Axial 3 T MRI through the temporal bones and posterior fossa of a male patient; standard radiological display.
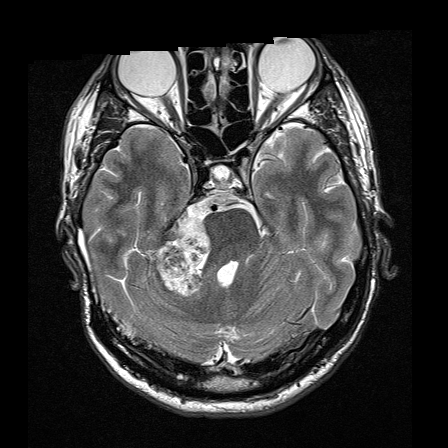
Slice 15 of 20, T2-weighted (2.2 mm spacing, numbered from below).
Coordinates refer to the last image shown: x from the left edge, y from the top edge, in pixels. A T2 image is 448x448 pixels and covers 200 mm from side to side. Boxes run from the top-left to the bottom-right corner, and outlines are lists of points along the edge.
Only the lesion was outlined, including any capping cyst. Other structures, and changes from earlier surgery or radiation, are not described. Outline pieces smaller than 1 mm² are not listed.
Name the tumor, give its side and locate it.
Right vestibular schwannoma: box (x1=156 y1=216 x2=211 y2=298). Longest in-plane diameter 37 mm, perpendicular width 24 mm.
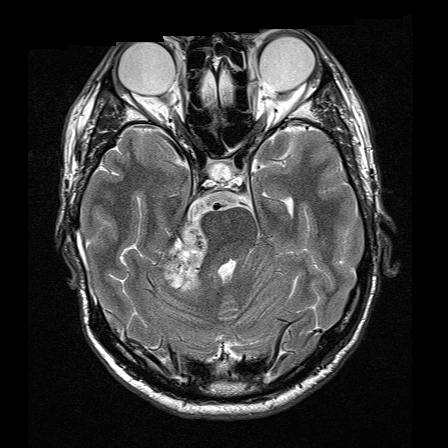
2.2 mm higher: slice 16/20.
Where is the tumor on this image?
Schwannoma, box (x1=164 y1=221 x2=209 y2=291). Longest in-plane diameter 33 mm, perpendicular width 18 mm.
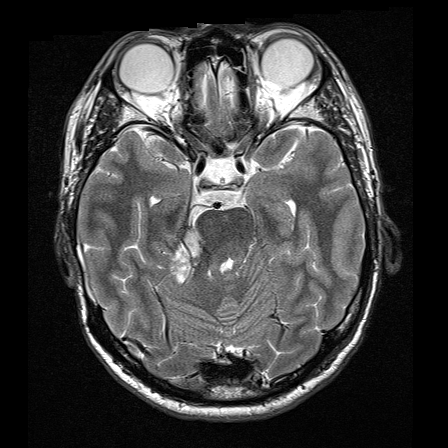
2.2 mm higher: slice 17/20.
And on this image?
Schwannoma, 2 parts, box (x1=171 y1=244 x2=193 y2=283); outline (190,229), (184,231), (183,239), (190,247), (190,250), (194,255), (195,267), (197,269), (201,259), (202,240), (201,235), (197,230). This slice clips the upper edge of the tumor.
These levels pass through the upper part of a right vestibular schwannoma that spans 29 mm from bottom to top.